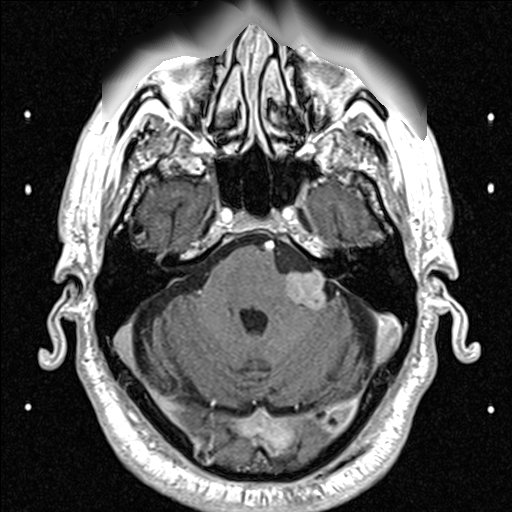
Stereotactic planning MRI (1.5 T), axial, 69-year-old man. Standard radiological display.
Post-gadolinium T1-weighted image, slice 35/120 from the bottom; slice spacing 1.5 mm.
FINDINGS:
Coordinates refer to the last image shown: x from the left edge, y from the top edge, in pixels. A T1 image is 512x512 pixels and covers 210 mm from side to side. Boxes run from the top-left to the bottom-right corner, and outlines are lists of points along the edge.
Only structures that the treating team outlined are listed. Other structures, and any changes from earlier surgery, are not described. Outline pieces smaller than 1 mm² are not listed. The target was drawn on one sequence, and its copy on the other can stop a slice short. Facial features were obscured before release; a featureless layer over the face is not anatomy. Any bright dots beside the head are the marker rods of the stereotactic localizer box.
Left vestibular schwannoma (acoustic neuroma): outline (324,306), (317,311), (310,311), (295,303), (289,297), (286,290), (287,276), (291,273), (302,274), (312,273), (314,270), (319,271), (325,279), (322,289), (325,297). Longest in-plane diameter 20 mm, perpendicular width 16 mm. The lesion enhances fairly homogeneously.
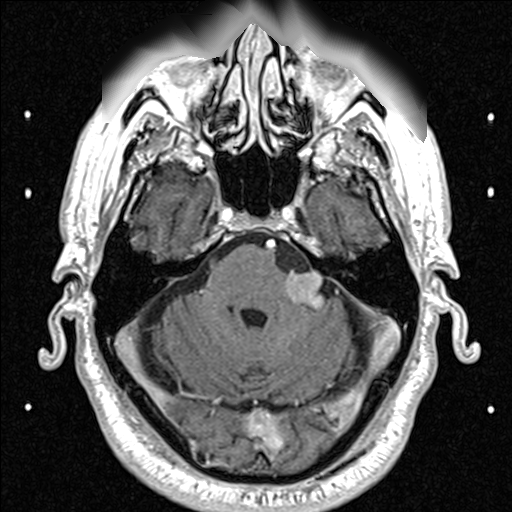
Next slice up, post-gadolinium T1-weighted (36 of 120).
Schwannoma, outline (293,303), (288,298), (286,292), (285,282), (289,274), (314,271), (322,277), (321,284), (316,291), (317,296), (321,296), (323,299), (321,307), (318,309), (314,308), (305,302). Longest in-plane diameter 19 mm, perpendicular width 16 mm. Enhancement is strong and mostly uniform.
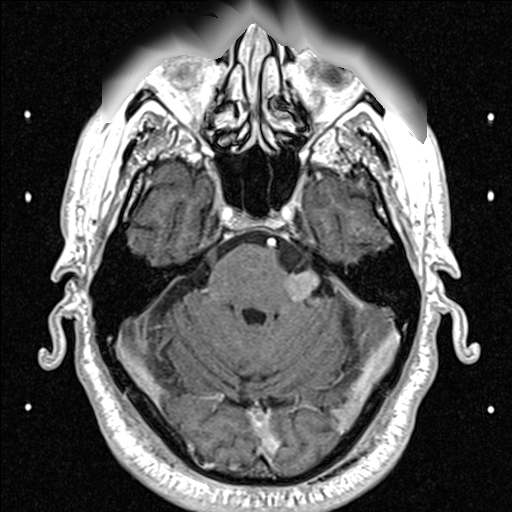
Next slice up, post-gadolinium T1-weighted (37 of 120).
Schwannoma, outline (285,287), (286,280), (290,276), (309,270), (317,275), (319,280), (319,283), (312,290), (310,295), (299,301), (293,301). Longest in-plane diameter 15 mm, perpendicular width 12 mm. The lesion enhances fairly homogeneously.
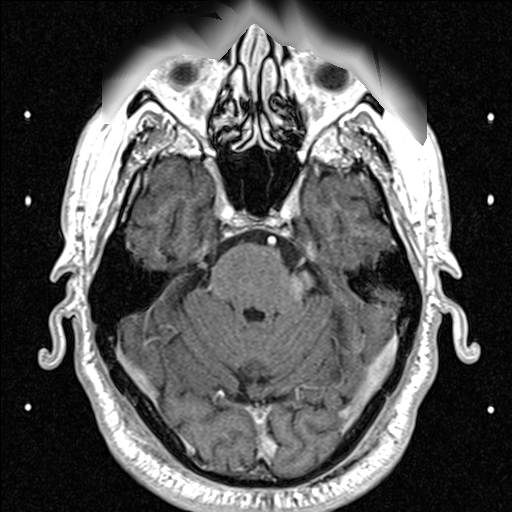
Next slice up, post-gadolinium T1-weighted (38 of 120).
Schwannoma, outline (305,270), (309,272), (314,280), (314,286), (312,288), (307,287), (305,286), (305,293), (302,298), (296,300), (292,297), (289,290), (290,279), (291,277), (294,276), (298,276), (299,277), (302,271). Longest in-plane diameter 13 mm, perpendicular width 9.9 mm. The lesion enhances. This is the highest slice with a tumor outline.
Impression:
These levels pass through the upper part of a left vestibular schwannoma (acoustic neuroma) that spans 18 mm from bottom to top.